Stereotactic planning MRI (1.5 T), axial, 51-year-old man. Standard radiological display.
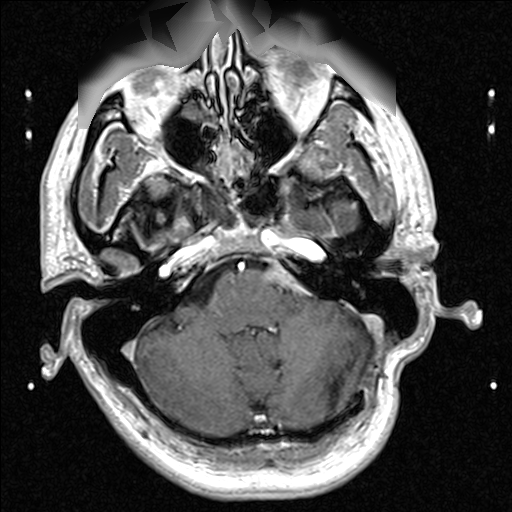
Post-gadolinium T1-weighted, slice 25 of 120 (counted upward, 1.5 mm apart).
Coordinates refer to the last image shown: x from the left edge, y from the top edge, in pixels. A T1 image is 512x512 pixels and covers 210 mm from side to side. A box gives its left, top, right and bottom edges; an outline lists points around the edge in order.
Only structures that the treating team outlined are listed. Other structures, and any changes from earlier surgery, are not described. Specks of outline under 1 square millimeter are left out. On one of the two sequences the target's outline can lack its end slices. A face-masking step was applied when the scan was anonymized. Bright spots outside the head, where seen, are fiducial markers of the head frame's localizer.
Vestibular schwannoma on the left, outline (264, 274), (273, 269), (274, 267), (282, 266), (292, 276), (297, 283), (294, 289), (291, 290), (270, 281), (264, 281). On this slice it is 14 mm along its longest axis and 8.3 mm across. The lesion enhances fairly homogeneously.
The left cochlea: box [325, 263, 335, 272].
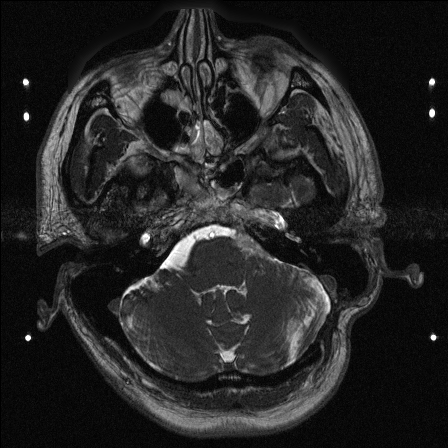
Nearly the same level, thin-slice T2-weighted CISS, slice 15/80.
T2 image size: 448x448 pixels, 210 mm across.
Tumor: outline (260, 248), (258, 252), (251, 251), (242, 247), (239, 245), (235, 245), (234, 243), (235, 239), (242, 234), (248, 234), (257, 242). On this slice it is 12 mm along its longest axis and 7 mm across. Compared with the bright fluid it appears gray.
The left cochlea: box [286, 231, 294, 239].
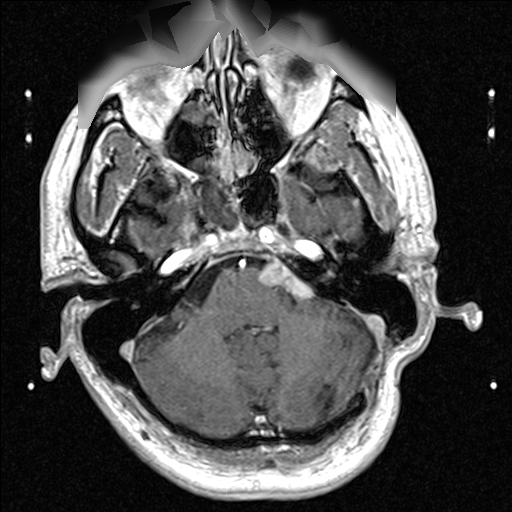
Next slice up, post-gadolinium T1-weighted (26 of 120).
Tumor: outline (310, 298), (300, 299), (278, 285), (273, 286), (263, 284), (258, 280), (258, 277), (261, 272), (268, 265), (274, 261), (279, 262), (311, 289), (314, 294). On this slice it is 24 mm along its longest axis and 12 mm across. Enhancement is strong and mostly uniform.
The left cochlea: box [324, 262, 337, 270].
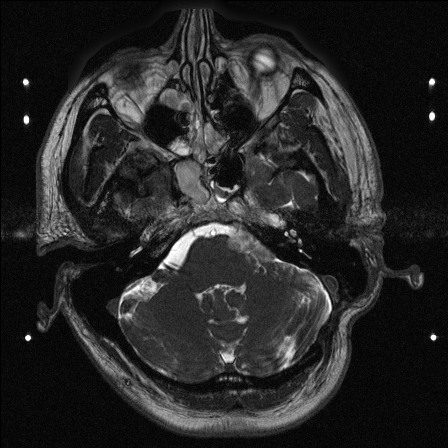
Nearly the same level, thin-slice T2-weighted CISS, slice 16/80.
Tumor: outline (271, 258), (269, 259), (263, 260), (243, 249), (234, 249), (230, 246), (229, 242), (231, 238), (241, 230), (246, 231), (250, 233), (269, 250), (271, 254). On this slice it is 21 mm along its longest axis and 10 mm across. Compared with the bright fluid it appears gray.
The left cochlea: box [285, 229, 296, 237].
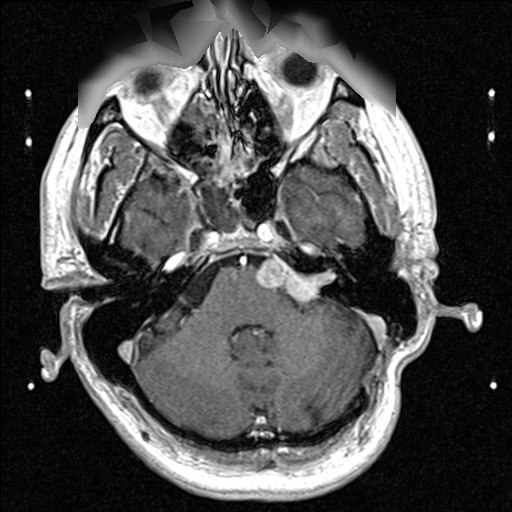
Next slice up, post-gadolinium T1-weighted (27 of 120).
Tumor: outline (256, 278), (258, 271), (264, 262), (272, 259), (284, 262), (298, 275), (306, 278), (329, 270), (336, 275), (333, 280), (319, 287), (317, 294), (319, 296), (305, 302), (295, 299), (286, 290), (262, 286). On this slice it is 33 mm along its longest axis and 18 mm across.
The left cochlea: box [324, 263, 337, 271].
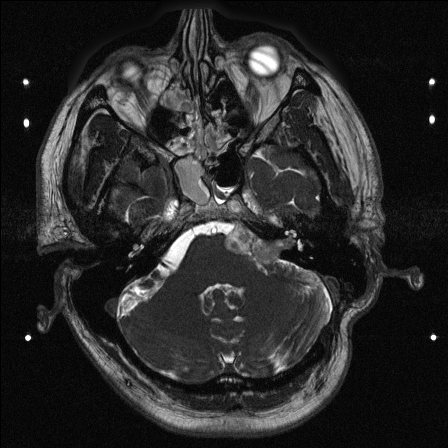
Nearly the same level, thin-slice T2-weighted CISS, slice 17/80.
Tumor: outline (290, 243), (288, 247), (278, 252), (279, 260), (268, 263), (258, 260), (249, 253), (230, 249), (226, 243), (227, 238), (232, 232), (239, 228), (248, 229), (261, 240), (266, 242), (280, 242), (285, 240). On this slice it is 30 mm along its longest axis and 17 mm across. Compared with the bright fluid it appears gray.
The left cochlea: box [284, 230, 297, 238].
These levels pass through the lower part of the tumor, which is 26 mm tall in all.
At their closest over all slices, the outlines of the tumor and the cochlea are 1.5 mm apart.